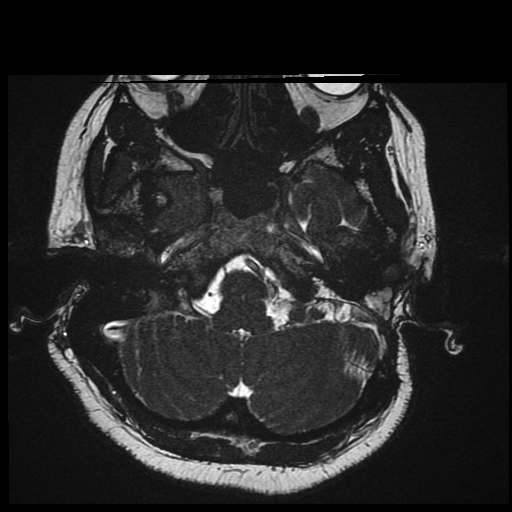
Routine MRI of the internal auditory meatuses and cerebellopontine angles, axial plane, 1.5 T, woman. The patient's left is on the viewer's right.
Slice 25 of 64, high-resolution T2-weighted (FIESTA) (0.5 mm spacing, numbered from below).
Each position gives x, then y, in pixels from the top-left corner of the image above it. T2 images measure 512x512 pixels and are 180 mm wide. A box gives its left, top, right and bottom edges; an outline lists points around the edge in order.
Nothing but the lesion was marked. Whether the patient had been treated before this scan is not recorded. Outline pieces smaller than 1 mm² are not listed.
Vestibular schwannoma on the left, outline (282 282), (283 287), (291 293), (293 293), (296 299), (298 299), (301 302), (308 302), (319 291), (319 288), (314 284), (290 284), (285 280), (283 280). It measures 13 x 7.2 mm on this slice (longest diameter and the width at right angles to it). It is darker than the cerebrospinal fluid.
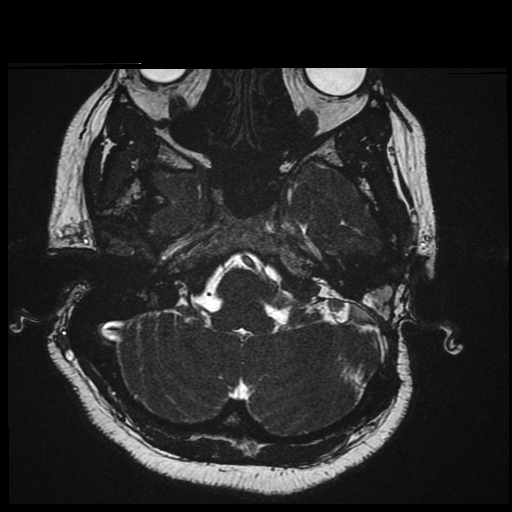
Slice 27 of 64.
Schwannoma, box {"x1": 282, "y1": 280, "x2": 320, "y2": 302}. It measures 14 x 7 mm on this slice (longest diameter and the width at right angles to it). Compared with the bright fluid it appears gray.
These levels pass through the lower part of the tumor, which is 15 mm tall in all.